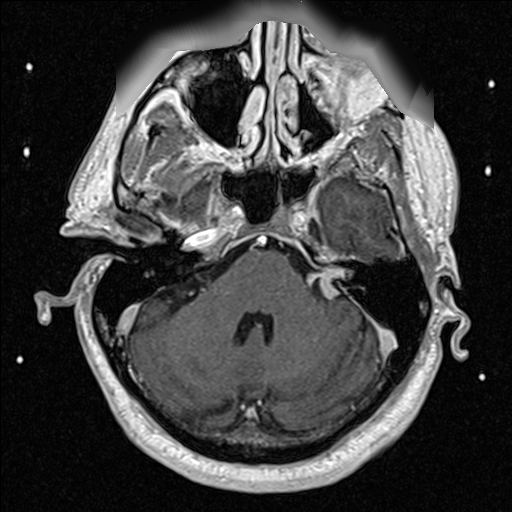
Axial MRI of the head at 1.5 T in a 54-year-old male patient, acquired for Gamma Knife radiosurgery planning. The patient's right is on the left of the image.
Slice 31 of 120, contrast-enhanced T1-weighted (1.5 mm spacing, numbered from below).
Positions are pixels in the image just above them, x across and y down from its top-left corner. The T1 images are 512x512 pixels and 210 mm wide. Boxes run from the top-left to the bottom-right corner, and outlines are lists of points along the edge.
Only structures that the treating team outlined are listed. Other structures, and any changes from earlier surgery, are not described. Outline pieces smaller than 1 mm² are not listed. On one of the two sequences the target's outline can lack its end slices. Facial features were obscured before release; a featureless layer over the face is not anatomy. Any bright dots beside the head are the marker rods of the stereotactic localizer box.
Left vestibular schwannoma: box [306, 268, 344, 299]. On this slice it is 16 mm along its longest axis and 12 mm across. Enhancement is heterogeneous, with some poorly enhancing parts.
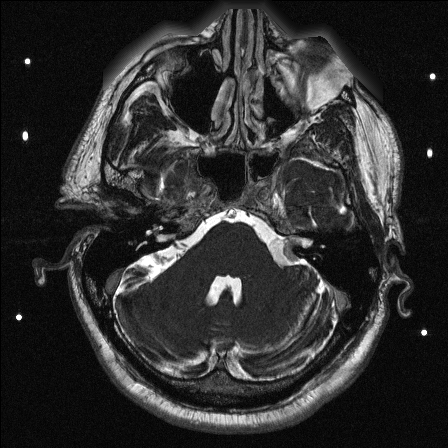
Heavily T2-weighted 3D CISS image at about the same level (slice 27 of 80).
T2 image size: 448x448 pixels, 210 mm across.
Schwannoma, box [270, 240, 302, 264]. On this slice it is 15 mm along its longest axis and 12 mm across.
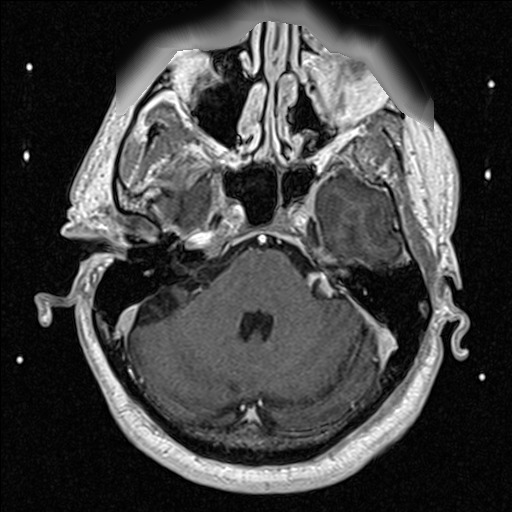
Slice 32 of 120, contrast-enhanced T1-weighted.
Schwannoma, box [308, 271, 334, 300]. On this slice it is 13 mm along its longest axis and 11 mm across. A large part of the lesion stays dark after contrast.
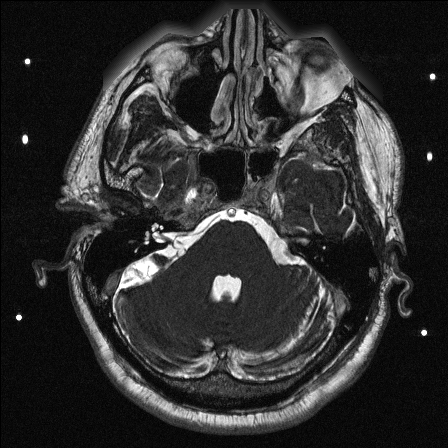
Heavily T2-weighted 3D CISS image at about the same level (slice 28 of 80).
Schwannoma, box [271, 241, 294, 265]. On this slice it is 13 mm along its longest axis and 10 mm across.
Largest axial size 16 x 12 mm, craniocaudal extent 16 mm, volume 1.0 cm³ (from the T1 outlines on all slices).